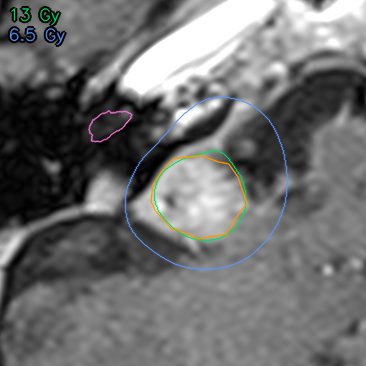
Close-up axial MR images (50 mm field) with the lines of a single-session Gamma Knife plan; 77-year-old woman, patient's left on the viewer's right.
Lower level, T1-weighted with contrast.
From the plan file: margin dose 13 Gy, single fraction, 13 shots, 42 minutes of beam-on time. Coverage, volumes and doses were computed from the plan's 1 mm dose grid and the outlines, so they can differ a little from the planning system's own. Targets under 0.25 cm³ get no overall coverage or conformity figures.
Orange: the target, a right acoustic neuroma (vestibular schwannoma). Green: the 13 Gy prescription isodose line. Blue: the 6.5 Gy line, half the prescription. Pink: the right cochlea. The prescription line covers about 97% of the target on this slice. The cochlea lies outside the 6.5 Gy line on this slice.
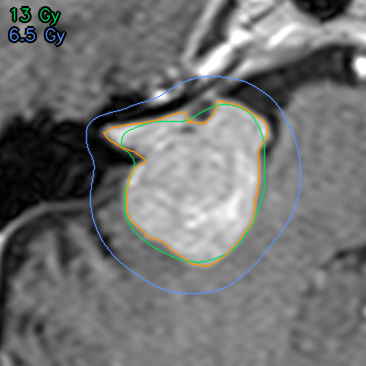
Level of the largest cross-section, T1-weighted with contrast.
The prescription line covers about 95% of the target on this slice.
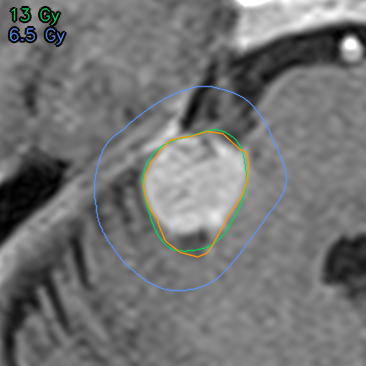
Upper level, T1-weighted with contrast.
The prescription line covers about 98% of the target on this slice.
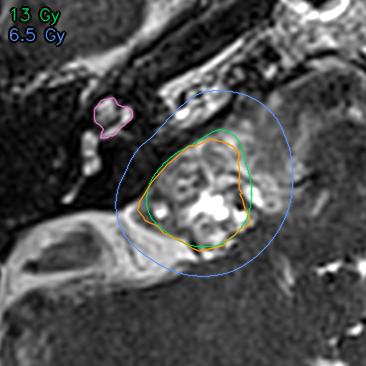
Thin-slice T2-weighted TSE, level of the cochlea.
The prescription line covers about 96% of the target on this slice. The cochlea lies outside the 6.5 Gy line on this slice.
The target volume is 3.6 cm³ and the prescription isodose volume is 3.7 cm³. Coverage is about 94% and selectivity about 0.91, for a Paddick conformity index of about 0.85. The gradient index is about 2.7. The maximum dose is about 26 Gy, so the prescription falls on the 50% isodose.
Whole-cochlea dose: mean ~2.8 Gy, maximum ~5.7 Gy.